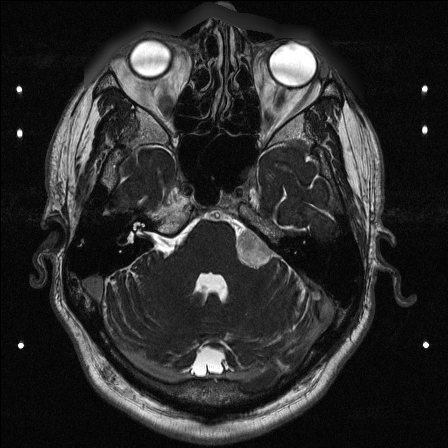
Axial MRI of the head at 1.5 T in a 55-year-old man, acquired for Gamma Knife radiosurgery planning. The patient's right is on the left of the image.
Slice 29 of 80, heavily T2-weighted 3D CISS (1.5 mm spacing, numbered from below).
FINDINGS:
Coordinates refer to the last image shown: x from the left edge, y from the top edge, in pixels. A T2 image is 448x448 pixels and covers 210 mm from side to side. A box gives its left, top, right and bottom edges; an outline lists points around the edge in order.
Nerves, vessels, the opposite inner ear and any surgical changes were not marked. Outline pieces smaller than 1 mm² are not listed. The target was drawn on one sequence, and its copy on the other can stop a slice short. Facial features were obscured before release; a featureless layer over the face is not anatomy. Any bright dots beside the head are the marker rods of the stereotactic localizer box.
Left vestibular schwannoma: outline (269, 262), (259, 267), (248, 266), (242, 263), (238, 257), (235, 246), (236, 240), (245, 230), (250, 230), (257, 233), (263, 239), (272, 253). On this slice it is 19 mm along its longest axis and 15 mm across. It is darker than the cerebrospinal fluid.
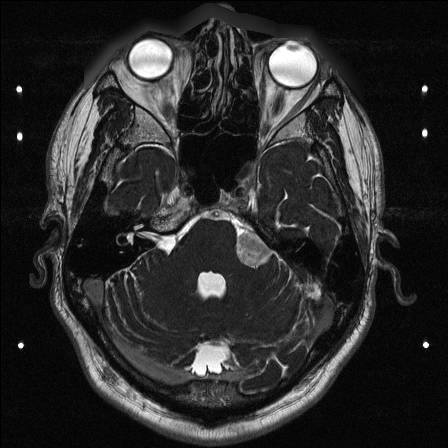
Next slice up, heavily T2-weighted 3D CISS (30 of 80).
The tumor on this image: outline (269, 260), (266, 263), (257, 267), (248, 266), (242, 263), (238, 257), (235, 248), (238, 237), (246, 232), (256, 235), (267, 246), (270, 256). On this slice it is 18 mm along its longest axis and 14 mm across.
Summary:
These levels pass through the middle part of the tumor, which is 20 mm tall in all.